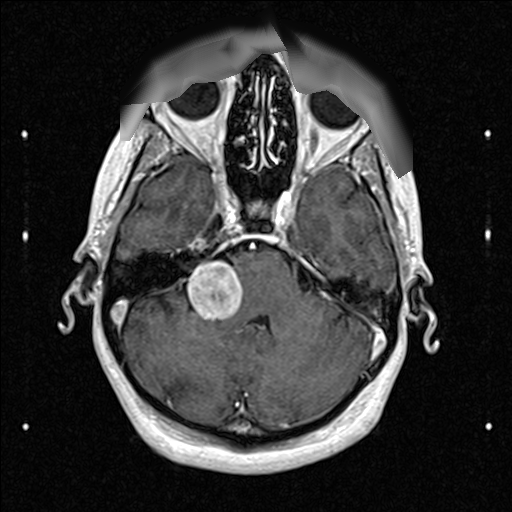
Stereotactic planning MRI (1.5 T), axial, 48-year-old woman. Standard radiological display.
Post-gadolinium T1-weighted, slice 40 of 120 (counted upward, 1.5 mm apart).
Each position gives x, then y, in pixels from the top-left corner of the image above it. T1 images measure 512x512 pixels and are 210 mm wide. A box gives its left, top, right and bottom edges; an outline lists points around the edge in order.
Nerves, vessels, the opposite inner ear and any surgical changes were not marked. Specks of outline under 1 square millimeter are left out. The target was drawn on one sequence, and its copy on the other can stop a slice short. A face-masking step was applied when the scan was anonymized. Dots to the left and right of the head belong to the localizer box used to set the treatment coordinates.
On the patient's right side there is an acoustic neuroma (vestibular schwannoma): box {"x1": 187, "y1": 261, "x2": 244, "y2": 321}. On this slice it is 25 mm along its longest axis and 22 mm across. It is bright after contrast.
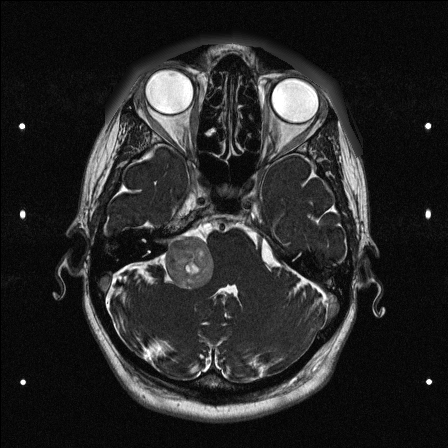
Nearly the same level, high-resolution T2-weighted (CISS), slice 32/80.
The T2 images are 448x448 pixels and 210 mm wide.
Schwannoma, box {"x1": 165, "y1": 237, "x2": 214, "y2": 290}. On this slice it is 26 mm along its longest axis and 23 mm across. It is darker than the cerebrospinal fluid.
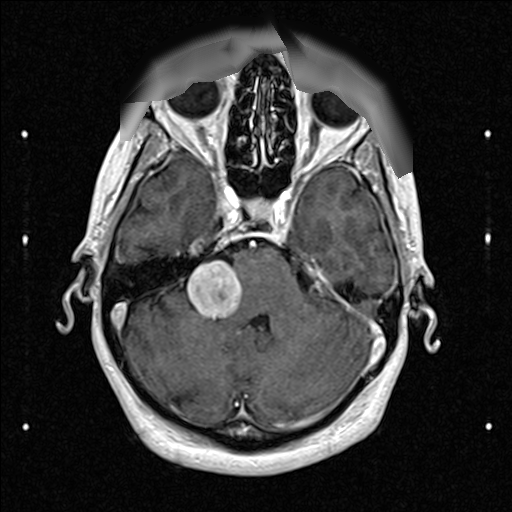
Next slice up, post-gadolinium T1-weighted (41 of 120).
Schwannoma, box {"x1": 187, "y1": 260, "x2": 243, "y2": 319}. On this slice it is 24 mm along its longest axis and 22 mm across.
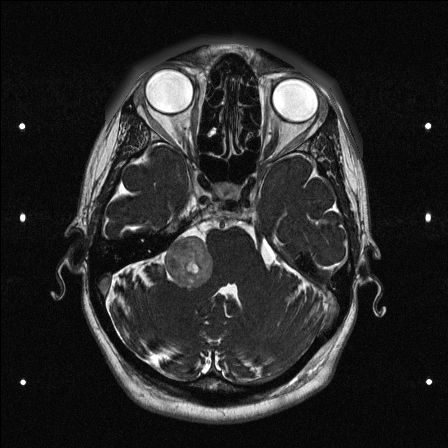
Nearly the same level, high-resolution T2-weighted (CISS), slice 33/80.
Schwannoma, box {"x1": 164, "y1": 237, "x2": 213, "y2": 288}. On this slice it is 24 mm along its longest axis and 22 mm across. Its signal is lower than that of CSF on this sequence.
These levels pass through the middle part of the tumor, which is 32 mm tall in all.